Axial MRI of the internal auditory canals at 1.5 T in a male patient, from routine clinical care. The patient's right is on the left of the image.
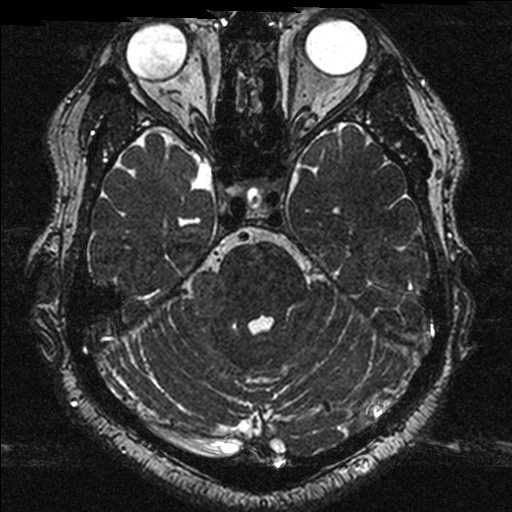
T2-weighted, slice 35 of 40 (counted upward, 0.8 mm apart).
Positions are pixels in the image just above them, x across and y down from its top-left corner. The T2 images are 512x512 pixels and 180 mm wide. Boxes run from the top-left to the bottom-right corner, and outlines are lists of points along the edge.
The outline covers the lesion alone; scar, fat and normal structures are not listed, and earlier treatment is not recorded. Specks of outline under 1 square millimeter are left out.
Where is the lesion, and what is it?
Right vestibular schwannoma (acoustic neuroma): outline (196,273), (192,277), (195,305), (202,314), (214,316), (220,313), (227,303), (227,294), (224,282), (216,274), (210,271). It measures 16 x 13 mm on this slice (longest diameter and the width at right angles to it). Its signal is lower than that of CSF on this sequence.
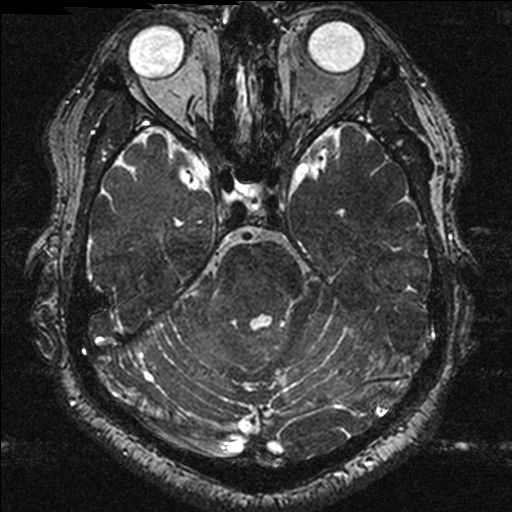
Slice 37 of 40, 1.5 mm higher.
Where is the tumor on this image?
The tumor on this image: outline (212,275), (205,275), (203,277), (203,279), (201,280), (201,283), (199,284), (199,297), (201,298), (201,300), (209,300), (212,297), (212,295), (214,294), (215,280), (212,277). It measures 9.5 x 6.2 mm on this slice (longest diameter and the width at right angles to it).
These levels pass through the upper part of the tumor, which is 20 mm tall in all.